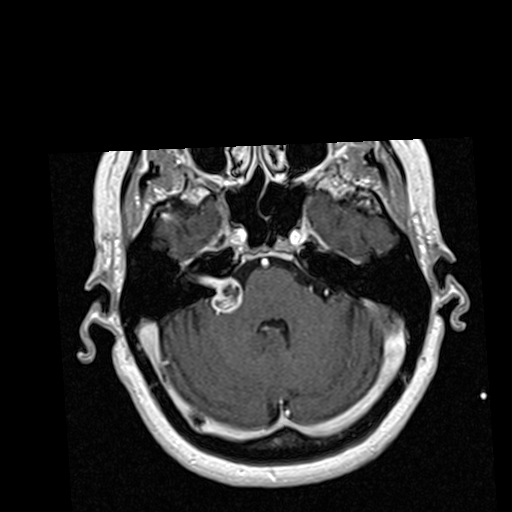
Axial 1.5 T MRI through the temporal bones and posterior fossa of a woman; standard radiological display.
Contrast-enhanced T1-weighted, slice 38 of 120 (counted upward, 1.5 mm apart).
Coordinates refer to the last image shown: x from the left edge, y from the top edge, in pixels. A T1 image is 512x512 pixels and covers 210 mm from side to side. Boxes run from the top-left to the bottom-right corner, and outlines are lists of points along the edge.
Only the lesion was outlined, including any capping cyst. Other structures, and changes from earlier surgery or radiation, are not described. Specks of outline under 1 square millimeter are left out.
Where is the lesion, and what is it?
On the patient's right side there is a vestibular schwannoma: box [198, 275, 243, 314]. On this slice it is 21 mm along its longest axis and 16 mm across. Enhancement is heterogeneous, with some poorly enhancing parts.
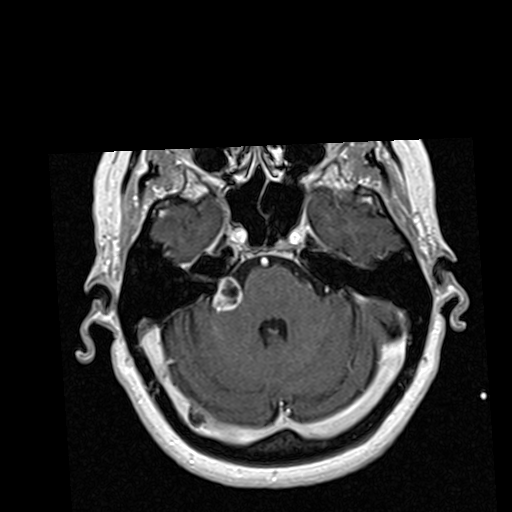
1.5 mm higher: slice 39/120.
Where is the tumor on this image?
The tumor on this image: outline (195, 276), (197, 282), (218, 283), (217, 290), (212, 300), (213, 308), (216, 311), (222, 313), (230, 312), (237, 309), (242, 304), (244, 298), (243, 288), (232, 276), (226, 276), (221, 280), (208, 276). On this slice it is 22 mm along its longest axis and 16 mm across. A large part of the lesion stays dark after contrast.
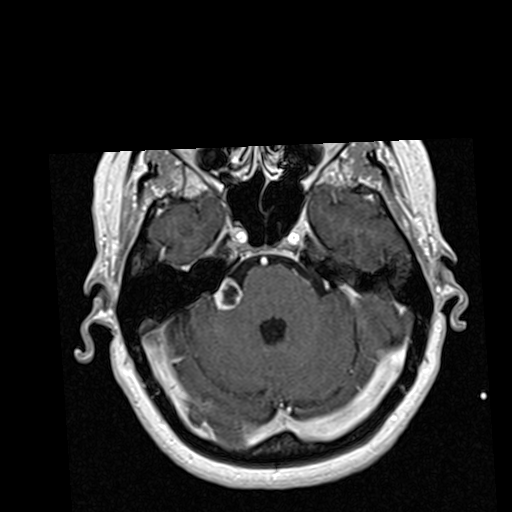
1.5 mm higher: slice 40/120.
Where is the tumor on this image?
The tumor on this image: box [214, 278, 244, 311]. On this slice it is 14 mm along its longest axis and 12 mm across.
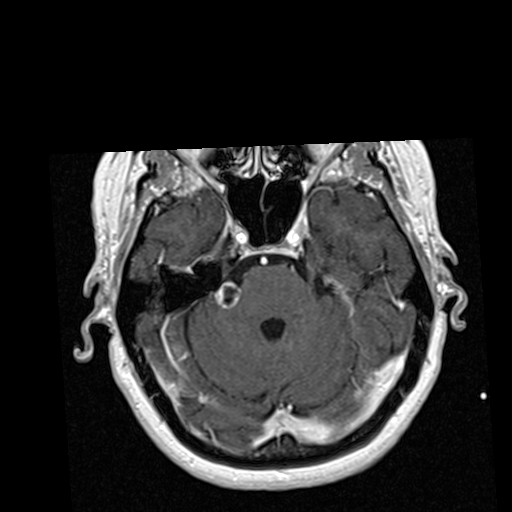
1.5 mm higher: slice 41/120.
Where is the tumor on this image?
The tumor on this image: box [214, 282, 243, 310]. On this slice it is 12 mm along its longest axis and 11 mm across. A large part of the lesion stays dark after contrast.
Right vestibular schwannoma, 22 x 16 mm at its widest on T1, 18 mm craniocaudally; volume 2.2 cm³.